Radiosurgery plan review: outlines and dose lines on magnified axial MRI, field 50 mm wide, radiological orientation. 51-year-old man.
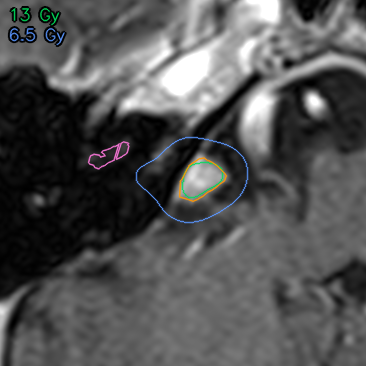
T1-weighted with contrast, lower part of the target.
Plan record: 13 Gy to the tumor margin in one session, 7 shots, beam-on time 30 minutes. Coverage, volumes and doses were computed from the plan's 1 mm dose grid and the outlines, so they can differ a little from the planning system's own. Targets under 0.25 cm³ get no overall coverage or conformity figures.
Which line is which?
The orange line is the outline of the target, a right vestibular schwannoma. The green line is the prescription isodose, 13 Gy, and the blue line is half of it, 6.5 Gy. Pink: the right cochlea. On this slice about 86% of the target is inside the prescription isodose. On this slice the 6.5 Gy line does not reach the cochlea.
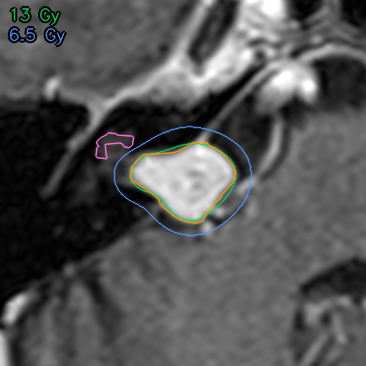
T1-weighted with contrast, largest cross-section of the target.
On this slice about 98% of the target is inside the prescription isodose. On this slice the 6.5 Gy line does not reach the cochlea.
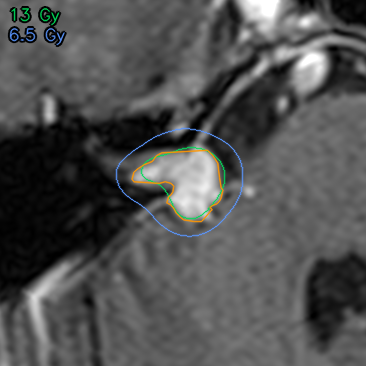
T1-weighted with contrast, upper part of the target.
On this slice about 92% of the target is inside the prescription isodose.
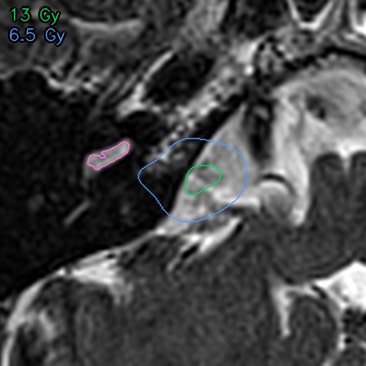
Thin-slice T2-weighted TSE, level of the cochlea.
On this slice the 6.5 Gy line does not reach the cochlea.
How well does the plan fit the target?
The target volume is 0.58 cm³ and the prescription isodose volume is 0.59 cm³. Coverage is about 94% and selectivity about 0.92, for a Paddick conformity index of about 0.86. The gradient index is about 2.7. The maximum dose is about 26 Gy, so the prescription falls on the 50% isodose.
Whole-cochlea dose: mean ~3.1 Gy, maximum ~5 Gy.